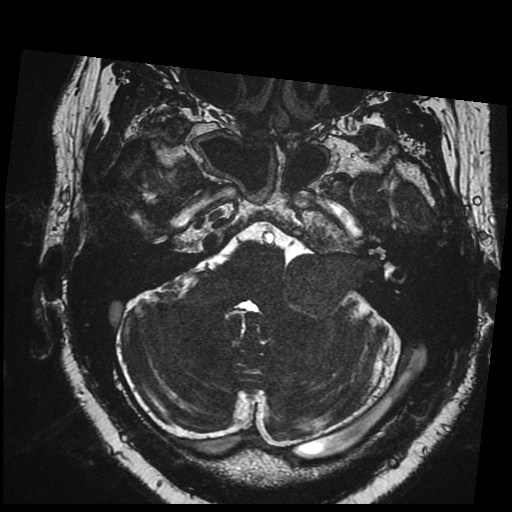
Routine MRI of the internal auditory meatuses and cerebellopontine angles, axial plane, 1.5 T, man. The patient's left is on the viewer's right.
FIESTA image, slice 29/64 from the bottom; slice spacing 0.5 mm.
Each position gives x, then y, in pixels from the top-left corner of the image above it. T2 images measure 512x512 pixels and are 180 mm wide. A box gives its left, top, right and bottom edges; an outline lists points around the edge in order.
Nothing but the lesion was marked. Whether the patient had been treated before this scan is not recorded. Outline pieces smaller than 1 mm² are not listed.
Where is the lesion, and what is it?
Vestibular schwannoma on the left, box x1=282, y1=253, x2=380, y2=318. On this slice it is 36 mm along its longest axis and 24 mm across. Compared with the bright fluid it appears gray.
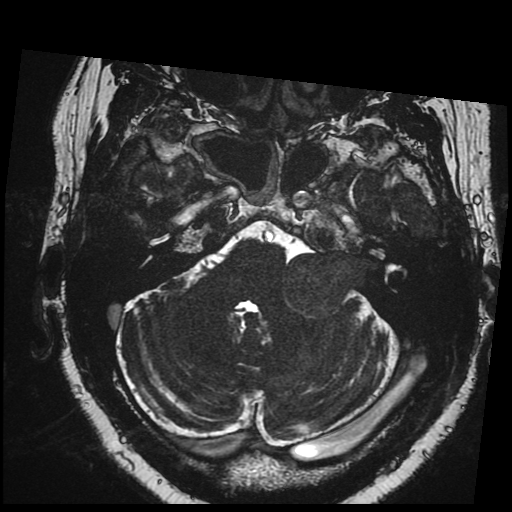
Slice 31 of 64, 1 mm higher.
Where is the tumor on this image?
The tumor on this image: box x1=282, y1=252, x2=377, y2=320. On this slice it is 35 mm along its longest axis and 24 mm across.
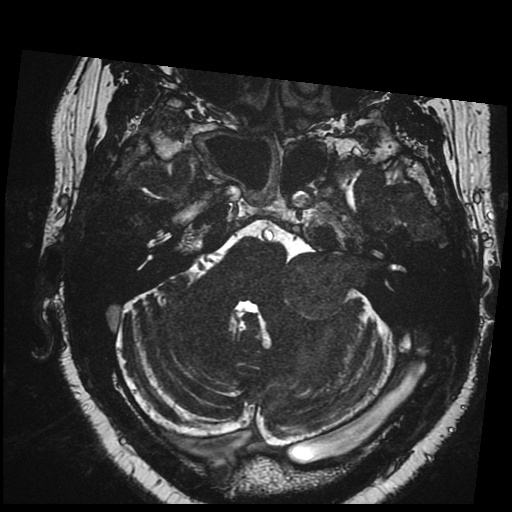
Slice 33 of 64, 1 mm higher.
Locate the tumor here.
The tumor on this image: box x1=280, y1=251, x2=384, y2=322. On this slice it is 37 mm along its longest axis and 24 mm across. Its signal is lower than that of CSF on this sequence.
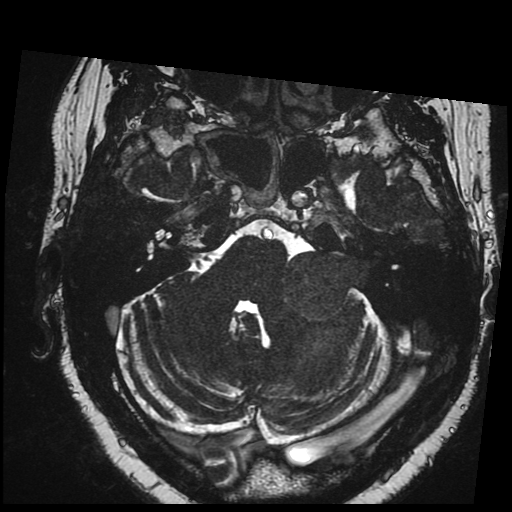
Slice 35 of 64, 1 mm higher.
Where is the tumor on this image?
The tumor on this image: box x1=281, y1=251, x2=371, y2=320. On this slice it is 32 mm along its longest axis and 26 mm across.
Left vestibular schwannoma, 37 x 24 mm at its widest on T2, 26 mm craniocaudally; volume 8.5 cm³.